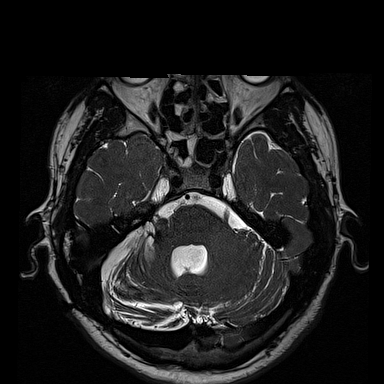
Axial 3 T MRI through the temporal bones and posterior fossa of a male patient; standard radiological display.
T2-weighted 3D SPACE, slice 40 of 60 (counted upward, 0.5 mm apart).
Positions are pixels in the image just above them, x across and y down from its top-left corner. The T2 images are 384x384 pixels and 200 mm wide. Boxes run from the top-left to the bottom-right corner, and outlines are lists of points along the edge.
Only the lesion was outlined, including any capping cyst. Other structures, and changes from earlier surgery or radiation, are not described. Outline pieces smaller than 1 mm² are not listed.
Vestibular schwannoma (acoustic neuroma) on the right, outline (154,214), (152,216), (151,221), (153,222), (156,229), (158,231), (160,231), (161,235), (166,236), (168,234), (168,228), (169,228), (168,219), (165,217), (160,217), (159,215). On this slice it is 13 mm along its longest axis and 8.2 mm across. Compared with the bright fluid it appears gray.
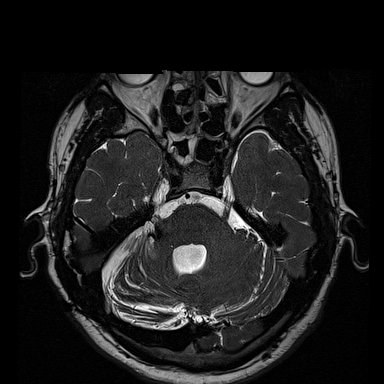
1 mm higher: slice 42/60.
The tumor on this image: outline (153,214), (151,216), (151,222), (155,223), (159,230), (163,230), (165,227), (163,218), (159,214). On this slice it is 9.7 mm along its longest axis and 6.3 mm across.
These levels pass through the upper part of the tumor, which is 14 mm tall in all.